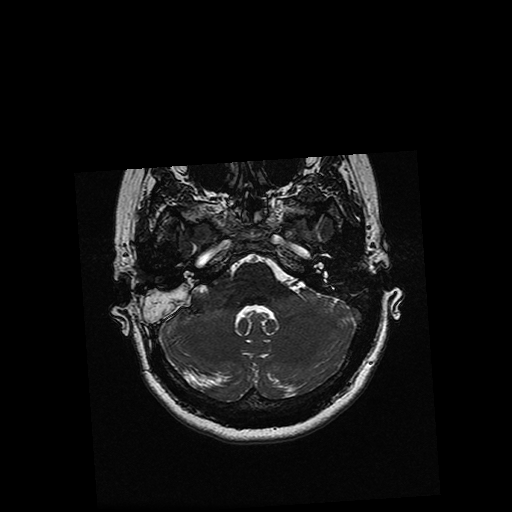
Axial MRI of the internal auditory canals at 1.5 T in a woman, from routine clinical care. The patient's right is on the left of the image.
Slice 70 of 164, high-resolution T2-weighted (FIESTA) (0.4 mm spacing, numbered from below).
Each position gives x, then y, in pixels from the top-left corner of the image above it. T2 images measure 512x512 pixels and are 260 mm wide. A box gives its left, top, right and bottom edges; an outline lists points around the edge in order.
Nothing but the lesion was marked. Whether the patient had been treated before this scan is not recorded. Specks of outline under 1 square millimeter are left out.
There is a right-sided vestibular schwannoma, outline [230,275], [226,272], [221,274], [220,277], [216,278], [209,285], [209,290], [208,291], [209,292], [224,292], [225,290], [227,290], [229,288], [229,284], [231,282]. On this slice it is 14 mm along its longest axis and 8.3 mm across. Compared with the bright fluid it appears gray.
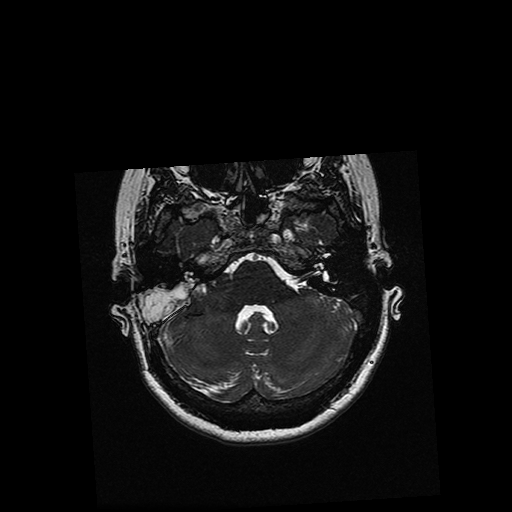
Slice 73 of 164, 1.2 mm higher.
Schwannoma, outline [229,274], [223,274], [220,277], [210,281], [207,284], [207,287], [206,287], [208,292], [211,292], [211,293], [222,292], [224,289], [225,283], [232,282], [230,279]. On this slice it is 14 mm along its longest axis and 8.1 mm across.
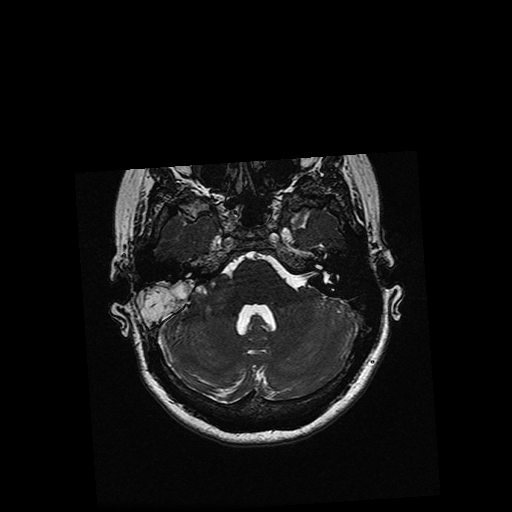
Slice 76 of 164, 1.2 mm higher.
Schwannoma, outline [231,278], [227,274], [221,274], [212,279], [209,279], [205,283], [206,285], [205,290], [209,292], [216,292], [220,290], [222,285], [227,283], [227,281], [229,281], [229,279]. On this slice it is 14 mm along its longest axis and 7.4 mm across. It is darker than the cerebrospinal fluid.
These levels pass through the lower part of the tumor, which is 15 mm tall in all.